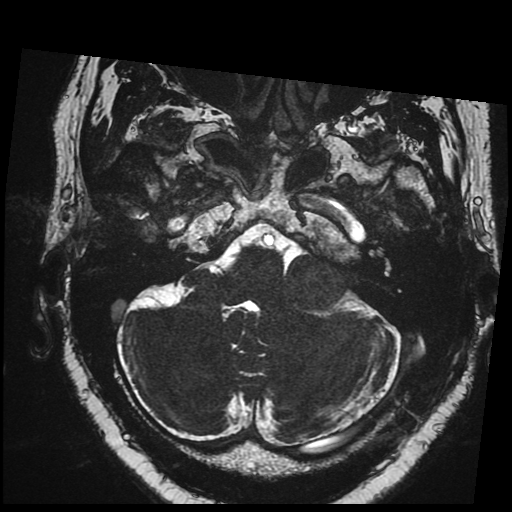
Axial 1.5 T MRI through the temporal bones and posterior fossa of a male patient; standard radiological display.
Heavily T2-weighted 3D FIESTA image, slice 25/64 from the bottom; slice spacing 0.5 mm.
FINDINGS:
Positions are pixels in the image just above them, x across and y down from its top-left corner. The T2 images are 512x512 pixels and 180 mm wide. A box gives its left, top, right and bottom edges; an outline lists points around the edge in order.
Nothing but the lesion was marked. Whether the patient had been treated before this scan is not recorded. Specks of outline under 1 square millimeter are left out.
Vestibular schwannoma on the left, outline [284,298], [286,304], [297,309], [325,310], [339,301], [347,289], [356,287], [360,275], [342,270], [331,263], [319,261], [310,255], [301,255], [293,259], [284,276]. Longest in-plane diameter 28 mm, perpendicular width 21 mm. Compared with the bright fluid it appears gray.
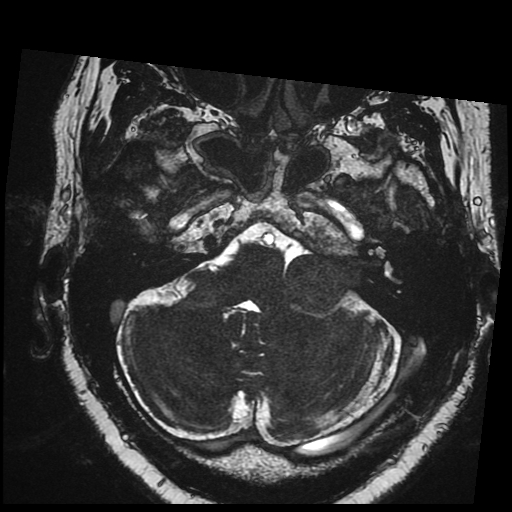
Slice 27 of 64.
Tumor: outline [286,298], [292,308], [317,318], [325,318], [349,289], [358,286], [361,272], [365,268], [376,268], [381,262], [334,261], [316,255], [300,255], [289,263], [285,274]. Longest in-plane diameter 36 mm, perpendicular width 24 mm.
Impression:
These levels pass through the lower part of the tumor, which is 26 mm tall in all.